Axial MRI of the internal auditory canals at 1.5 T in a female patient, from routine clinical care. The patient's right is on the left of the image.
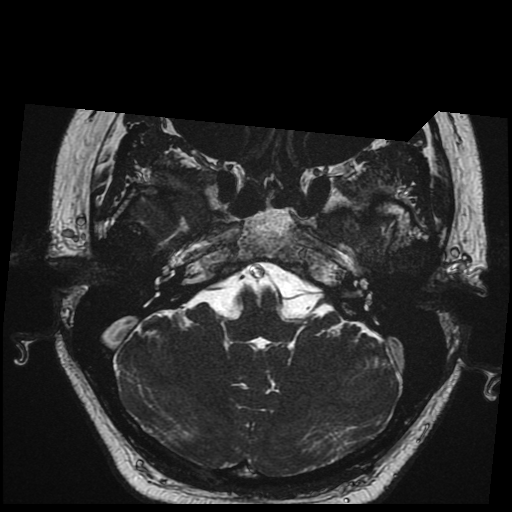
Heavily T2-weighted 3D FIESTA, slice 28 of 64 (counted upward, 0.5 mm apart).
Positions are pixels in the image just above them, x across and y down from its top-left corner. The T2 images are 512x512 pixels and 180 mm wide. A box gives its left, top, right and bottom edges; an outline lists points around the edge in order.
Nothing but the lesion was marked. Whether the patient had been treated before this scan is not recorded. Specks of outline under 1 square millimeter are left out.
Left vestibular schwannoma: box {"x1": 327, "y1": 289, "x2": 343, "y2": 298}. On this slice it is 5.8 mm along its longest axis and 3.5 mm across. The tumor's outline begins on this slice and continues upward.
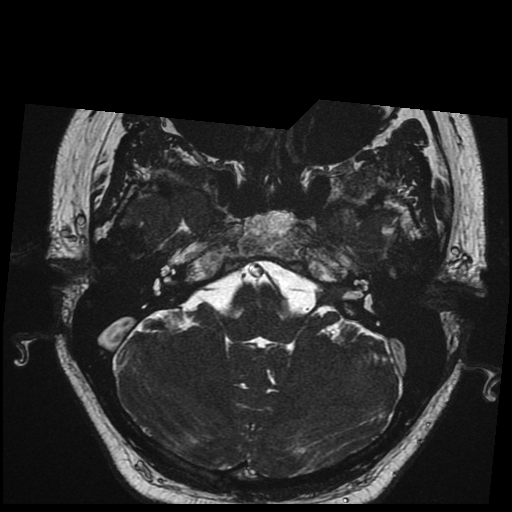
Slice 30 of 64, 1 mm higher.
The tumor on this image: outline (316 303), (321 303), (321 304), (335 303), (344 294), (347 294), (350 291), (350 288), (349 287), (339 287), (339 286), (324 286), (323 288), (320 288), (320 290), (318 292), (316 292). On this slice it is 13 mm along its longest axis and 7 mm across. Its signal is lower than that of CSF on this sequence.
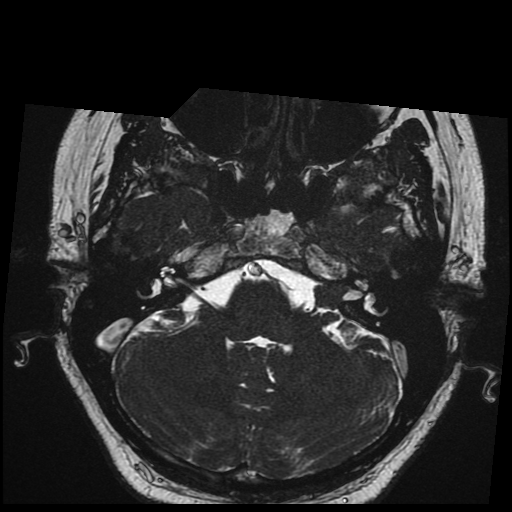
Slice 32 of 64, 1 mm higher.
The tumor on this image: outline (314 287), (314 301), (316 307), (321 310), (336 309), (340 305), (342 298), (349 291), (349 288), (347 286), (338 283), (319 284), (316 287). On this slice it is 13 mm along its longest axis and 11 mm across.
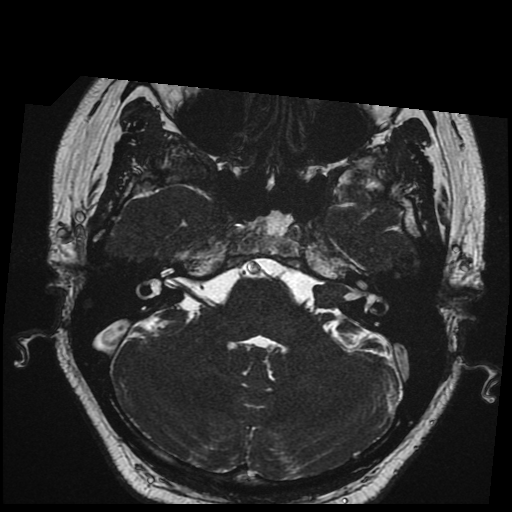
Slice 34 of 64, 1 mm higher.
The tumor on this image: outline (314 286), (313 294), (314 294), (315 304), (318 308), (323 308), (323 309), (330 309), (342 305), (343 303), (345 303), (344 297), (351 292), (351 289), (345 286), (344 284), (327 283), (327 284), (316 284). On this slice it is 14 mm along its longest axis and 10 mm across.
Largest axial size 14 x 10 mm, craniocaudal extent 6 mm, volume 0.41 cm³ (from the T2 outlines on all slices).